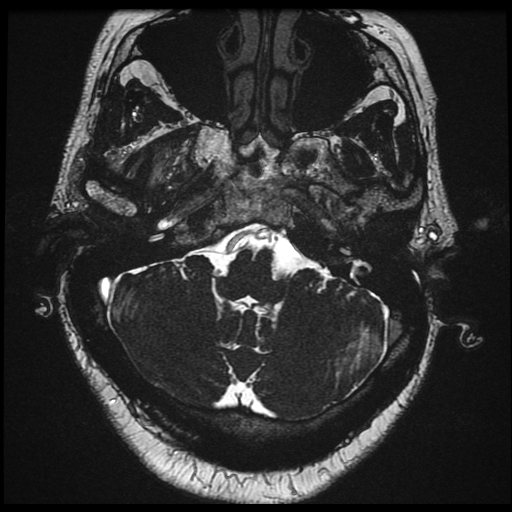
Axial 1.5 T MRI through the temporal bones and posterior fossa of a female patient; standard radiological display.
Slice 32 of 64, FIESTA (0.5 mm spacing, numbered from below).
Findings:
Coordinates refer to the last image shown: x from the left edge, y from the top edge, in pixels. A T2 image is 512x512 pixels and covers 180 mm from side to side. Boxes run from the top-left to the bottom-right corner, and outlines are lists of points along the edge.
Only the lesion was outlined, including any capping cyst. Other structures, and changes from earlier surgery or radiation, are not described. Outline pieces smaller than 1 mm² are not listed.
On the patient's left side there is a vestibular schwannoma (acoustic neuroma): box {"x1": 322, "y1": 257, "x2": 346, "y2": 266}. On this slice it is 8.5 mm along its longest axis and 3.7 mm across.
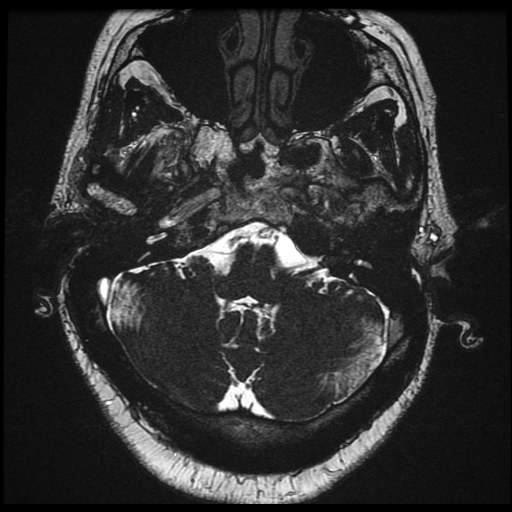
1 mm higher: slice 34/64.
Tumor: box {"x1": 318, "y1": 256, "x2": 347, "y2": 268}. On this slice it is 10 mm along its longest axis and 4.7 mm across. Its signal is lower than that of CSF on this sequence.
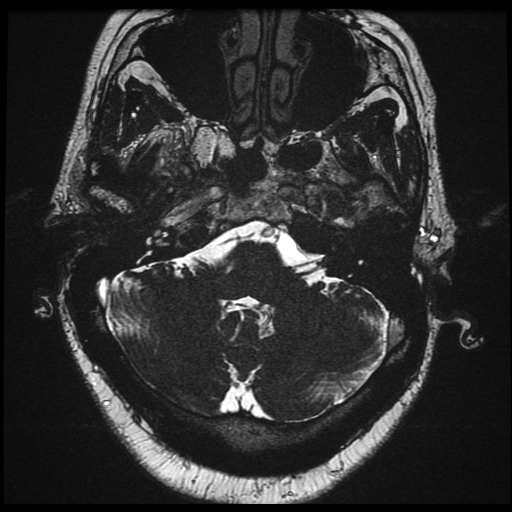
1 mm higher: slice 36/64.
Tumor: box {"x1": 320, "y1": 256, "x2": 336, "y2": 267}. On this slice it is 6.1 mm along its longest axis and 3.5 mm across. The tumor's outline ends on this slice.
Summary:
The tumor is at its widest on slice 34: 10 x 4.7 mm. Over all slices it is 4.5 mm tall, with a volume of 0.09 cm³.